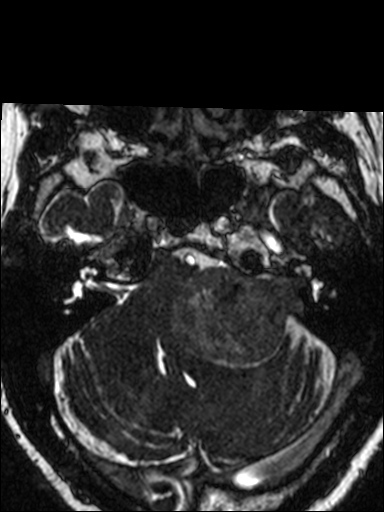
Axial 1.5 T MRI through the temporal bones and posterior fossa of a male patient; standard radiological display.
Slice 50 of 88, heavily T2-weighted 3D CISS (0.7 mm spacing, numbered from below).
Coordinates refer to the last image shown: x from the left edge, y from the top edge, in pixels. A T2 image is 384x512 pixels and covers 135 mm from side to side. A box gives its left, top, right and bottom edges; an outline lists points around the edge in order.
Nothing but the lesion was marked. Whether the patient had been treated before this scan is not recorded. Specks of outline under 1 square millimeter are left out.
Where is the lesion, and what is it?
Acoustic neuroma (vestibular schwannoma) on the left, box (x1=171 y1=266 x2=307 y2=368). On this slice it is 51 mm along its longest axis and 39 mm across. It is darker than the cerebrospinal fluid.
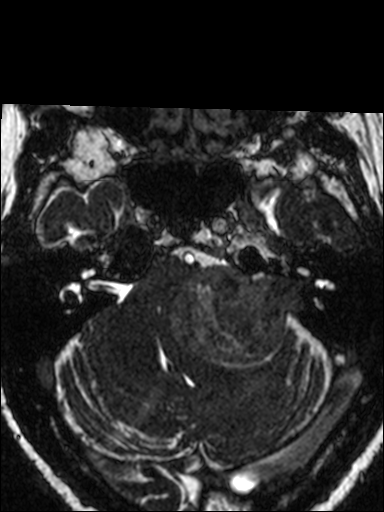
1.4 mm higher: slice 52/88.
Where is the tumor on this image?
Schwannoma, box (x1=168 y1=265 x2=302 y2=371). On this slice it is 49 mm along its longest axis and 40 mm across.
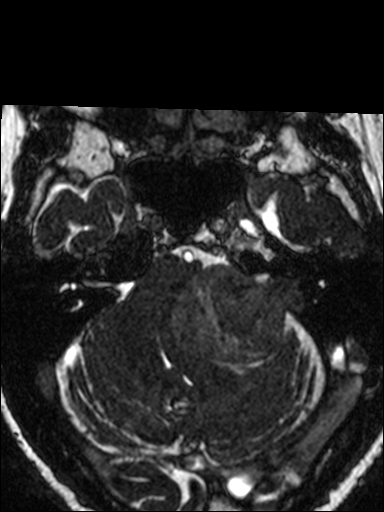
1.4 mm higher: slice 54/88.
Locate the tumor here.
Schwannoma, box (x1=170 y1=264 x2=305 y2=372). On this slice it is 50 mm along its longest axis and 39 mm across. It is darker than the cerebrospinal fluid.
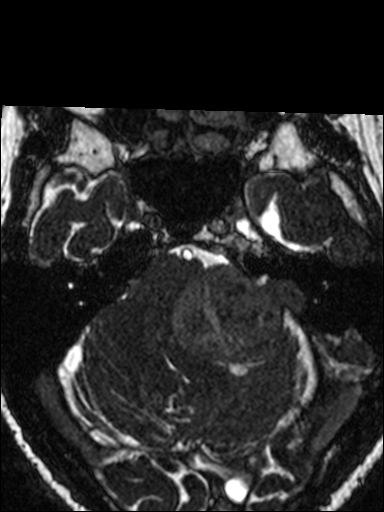
1.4 mm higher: slice 56/88.
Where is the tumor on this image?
Schwannoma, box (x1=171 y1=264 x2=306 y2=375). On this slice it is 49 mm along its longest axis and 40 mm across. Its signal is lower than that of CSF on this sequence.
These levels pass through the middle part of a left acoustic neuroma (vestibular schwannoma) that spans 43 mm from bottom to top.